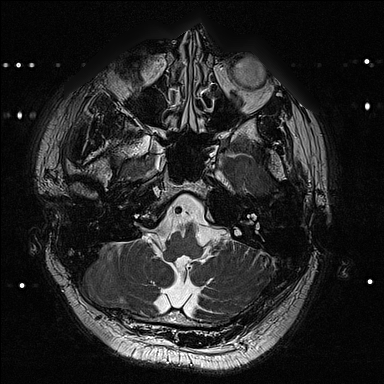
33-year-old male patient. Axial 1.5 T MRI through the skull base and posterior fossa, done to plan Gamma Knife treatment; right side of the patient on the left.
Slice 21 of 40, T2-weighted 3D turbo spin-echo (1.5 mm spacing, numbered from below).
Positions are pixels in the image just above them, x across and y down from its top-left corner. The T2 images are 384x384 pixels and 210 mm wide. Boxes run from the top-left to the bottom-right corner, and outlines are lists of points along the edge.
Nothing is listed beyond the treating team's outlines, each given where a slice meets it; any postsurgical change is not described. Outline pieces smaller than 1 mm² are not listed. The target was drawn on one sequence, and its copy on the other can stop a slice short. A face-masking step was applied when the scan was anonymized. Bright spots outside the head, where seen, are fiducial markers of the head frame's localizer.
There is a right-sided vestibular schwannoma (acoustic neuroma), box [149, 227, 162, 234]. It measures 7 x 3.8 mm on this slice (longest diameter and the width at right angles to it).
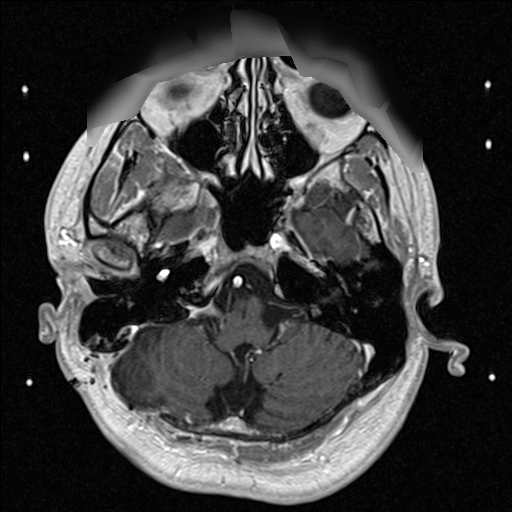
Contrast-enhanced T1-weighted 3D gradient-echo image at about the same level (slice 30 of 120).
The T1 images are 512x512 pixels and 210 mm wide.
The tumor on this image: box [200, 305, 215, 314]. It measures 6.5 x 3.6 mm on this slice (longest diameter and the width at right angles to it). The lesion enhances. This slice clips the lower edge of the tumor.
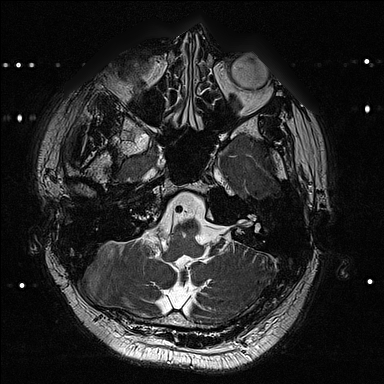
Next slice up, T2-weighted 3D turbo spin-echo (22 of 40).
The tumor on this image: box [142, 226, 170, 241]. It measures 16 x 8.6 mm on this slice (longest diameter and the width at right angles to it).
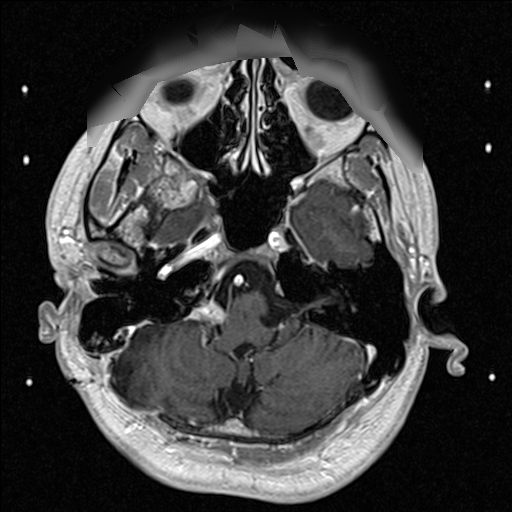
Contrast-enhanced T1-weighted 3D gradient-echo image at about the same level (slice 31 of 120).
The tumor on this image: box [189, 305, 226, 324]. It measures 16 x 8.3 mm on this slice (longest diameter and the width at right angles to it). It enhances and is brighter than brain.
These levels pass through the lower part of the tumor, which is 22 mm tall in all.